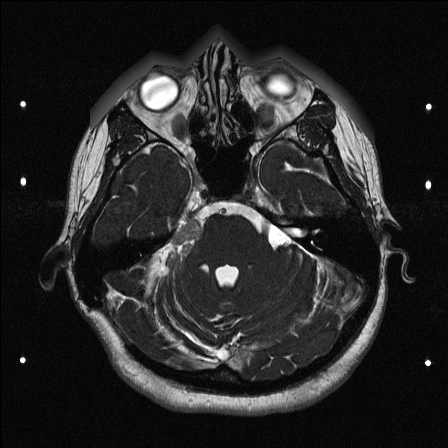
Axial MRI of the head at 1.5 T in a 45-year-old female patient, acquired for Gamma Knife radiosurgery planning. The patient's right is on the left of the image.
CISS, slice 31 of 80 (counted upward, 1.5 mm apart).
Findings:
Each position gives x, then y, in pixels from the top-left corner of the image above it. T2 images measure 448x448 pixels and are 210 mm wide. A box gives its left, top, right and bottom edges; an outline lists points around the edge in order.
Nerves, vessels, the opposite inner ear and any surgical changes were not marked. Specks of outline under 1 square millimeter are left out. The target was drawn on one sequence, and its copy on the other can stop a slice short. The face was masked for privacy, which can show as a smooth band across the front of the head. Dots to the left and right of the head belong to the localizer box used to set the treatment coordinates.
Right acoustic neuroma (vestibular schwannoma): outline (200 223), (202 230), (202 233), (191 241), (191 251), (188 255), (182 252), (183 247), (182 246), (169 244), (170 239), (172 236), (181 232), (183 227), (189 222), (194 220), (197 221). It measures 17 x 13 mm on this slice (longest diameter and the width at right angles to it). It is darker than the cerebrospinal fluid.
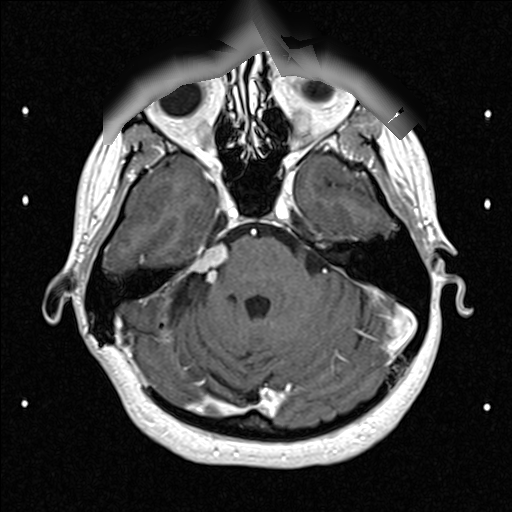
Nearly the same level, contrast-enhanced T1-weighted, slice 43/120.
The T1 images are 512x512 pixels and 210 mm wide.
The tumor on this image: outline (192 271), (192 265), (194 262), (205 257), (207 252), (214 246), (220 244), (224 244), (226 246), (229 255), (228 259), (217 267), (216 270), (217 272), (216 279), (213 283), (206 281), (207 274), (206 273). It measures 17 x 12 mm on this slice (longest diameter and the width at right angles to it). The lesion enhances.
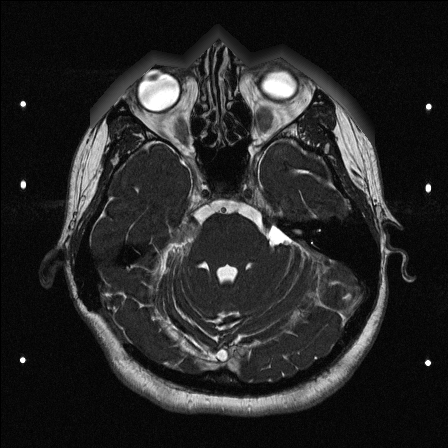
Slice 32 of 80, CISS.
The tumor on this image: outline (196 222), (199 226), (198 232), (195 236), (186 240), (186 243), (190 243), (191 246), (189 253), (187 255), (185 254), (184 247), (183 245), (171 244), (171 239), (183 226), (191 222). It measures 16 x 11 mm on this slice (longest diameter and the width at right angles to it). Its signal is lower than that of CSF on this sequence.
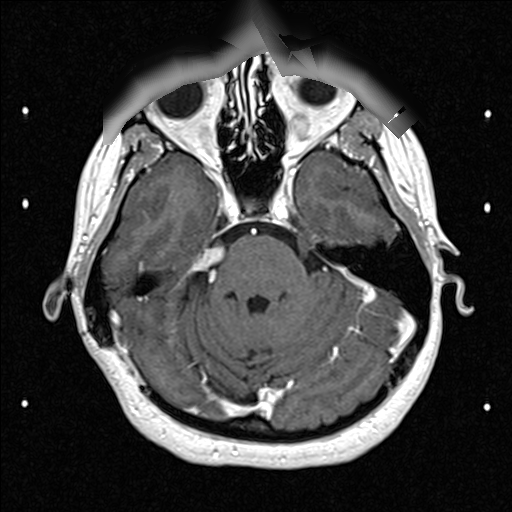
Nearly the same level, contrast-enhanced T1-weighted, slice 44/120.
The tumor on this image: outline (209 283), (209 274), (207 271), (194 271), (193 266), (207 250), (216 246), (223 246), (225 250), (224 257), (220 261), (210 266), (210 270), (215 270), (217 273), (215 281), (212 283). It measures 16 x 10 mm on this slice (longest diameter and the width at right angles to it). It enhances strongly and fairly evenly.
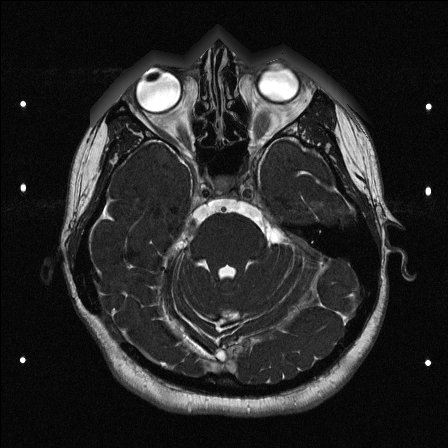
Slice 33 of 80, CISS.
The tumor on this image: box {"x1": 183, "y1": 244, "x2": 192, "y2": 254}. It measures 5.7 x 3.4 mm on this slice (longest diameter and the width at right angles to it).
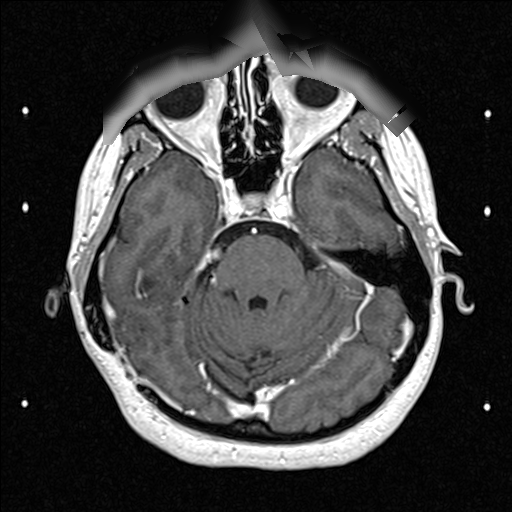
Nearly the same level, contrast-enhanced T1-weighted, slice 45/120.
The tumor on this image: 2 parts, outline (220 249), (220 258), (212 259), (212 261), (206 264), (203 269), (199 270), (199 269), (206 255), (211 251); box {"x1": 211, "y1": 276, "x2": 216, "y2": 283}.
Impression:
These levels pass through the upper part of the tumor, which is 20 mm tall in all.